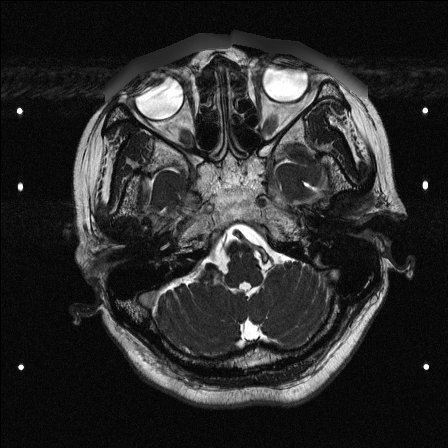
Axial MRI of the head at 1.5 T in a 62-year-old woman, acquired for Gamma Knife radiosurgery planning. The patient's right is on the left of the image.
Slice 29 of 80, heavily T2-weighted 3D CISS (1.5 mm spacing, numbered from below).
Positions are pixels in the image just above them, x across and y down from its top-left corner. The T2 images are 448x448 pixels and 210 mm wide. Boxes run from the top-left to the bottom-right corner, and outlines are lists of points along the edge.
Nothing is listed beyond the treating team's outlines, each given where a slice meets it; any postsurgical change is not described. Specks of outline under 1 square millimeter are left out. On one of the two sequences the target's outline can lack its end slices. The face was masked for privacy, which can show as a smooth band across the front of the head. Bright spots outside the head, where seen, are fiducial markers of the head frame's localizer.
Right vestibular schwannoma: box [192, 266, 201, 275]. On this slice it is 5.3 mm along its longest axis and 3.2 mm across.
The right cochlea: box [161, 243, 169, 250].
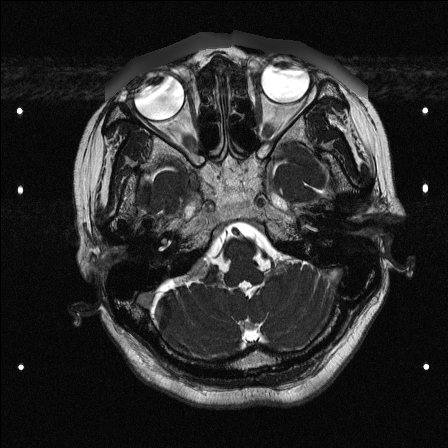
Heavily T2-weighted 3D CISS, one slice higher (30/80).
Tumor: box [184, 259, 206, 280]. On this slice it is 13 mm along its longest axis and 6.6 mm across. Compared with the bright fluid it appears gray.
The right cochlea: 2 parts, box [159, 240, 172, 251]; box [162, 239, 167, 243].
These levels pass through the lower part of a right vestibular schwannoma that spans 21 mm from bottom to top.
The shortest distance from the tumor to the cochlea, over all slices, is 8.2 mm.